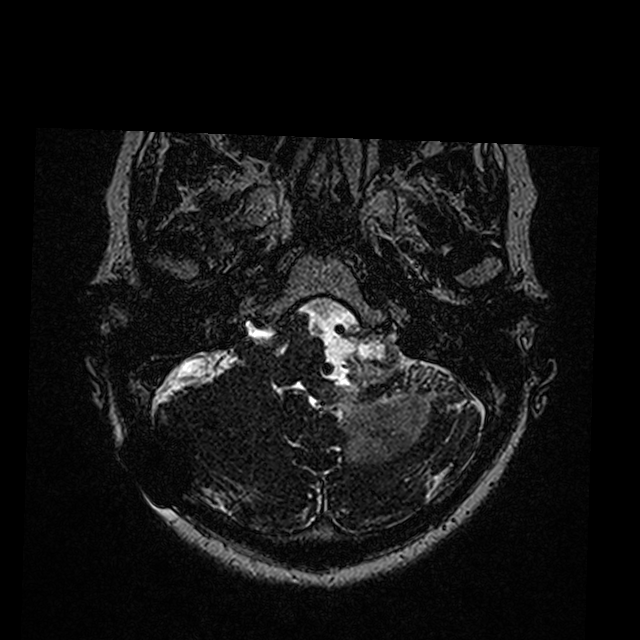
Routine clinical MRI of the inner ear region (axial, 1.5 T), female patient; right side of the patient on the left.
T2-weighted 3D SPACE image, slice 40/104 from the bottom; slice spacing 0.6 mm.
Findings:
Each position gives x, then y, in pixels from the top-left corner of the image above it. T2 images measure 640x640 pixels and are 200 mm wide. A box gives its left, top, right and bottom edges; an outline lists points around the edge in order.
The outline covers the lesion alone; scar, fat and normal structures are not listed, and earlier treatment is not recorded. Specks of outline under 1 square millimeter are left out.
There is a left-sided vestibular schwannoma (acoustic neuroma), box x1=330, y1=326, x2=400, y2=387. It measures 22 x 19 mm on this slice (longest diameter and the width at right angles to it).
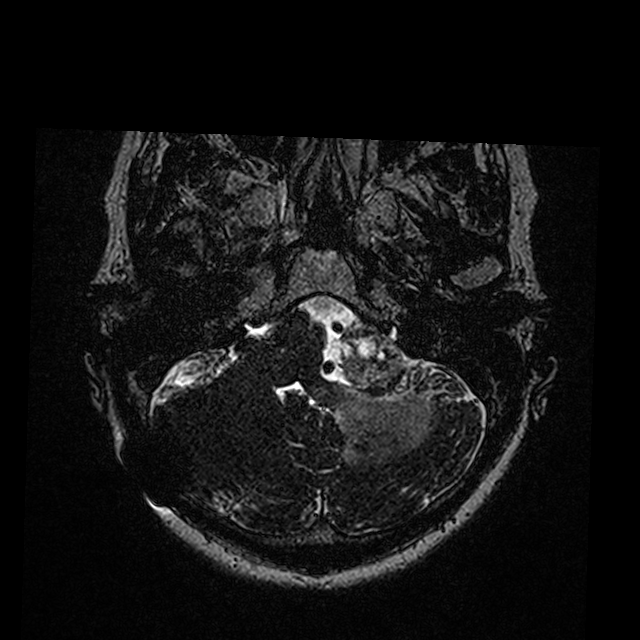
Slice 42 of 104.
Schwannoma, box x1=330, y1=320, x2=403, y2=389. It measures 24 x 20 mm on this slice (longest diameter and the width at right angles to it).
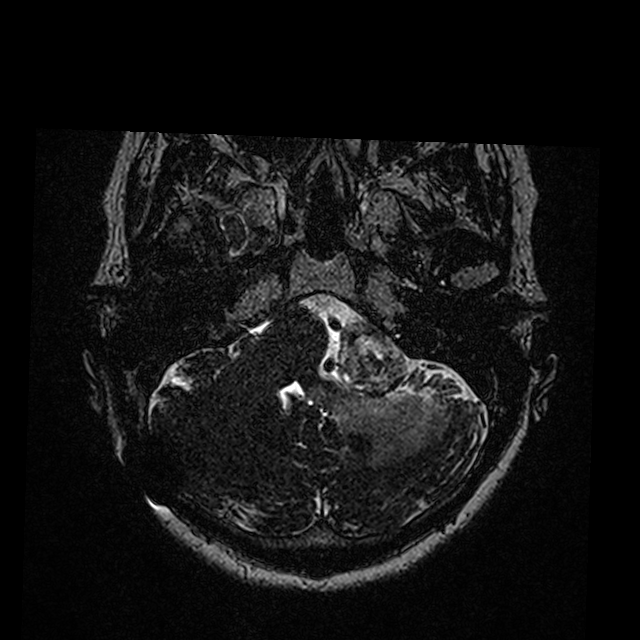
Slice 44 of 104.
Schwannoma, box x1=338, y1=315, x2=408, y2=392. It measures 25 x 21 mm on this slice (longest diameter and the width at right angles to it). Compared with the bright fluid it appears gray.
Impression:
These levels pass through the middle part of a left vestibular schwannoma (acoustic neuroma) that spans 44 mm from bottom to top.